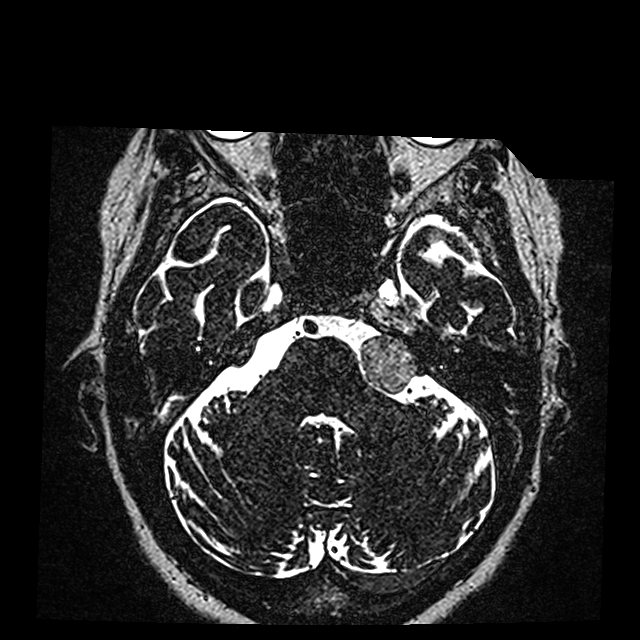
Routine clinical MRI of the inner ear region (axial, 1.5 T), female patient; right side of the patient on the left.
Slice 31 of 72, heavily T2-weighted (0.6 mm spacing, numbered from below).
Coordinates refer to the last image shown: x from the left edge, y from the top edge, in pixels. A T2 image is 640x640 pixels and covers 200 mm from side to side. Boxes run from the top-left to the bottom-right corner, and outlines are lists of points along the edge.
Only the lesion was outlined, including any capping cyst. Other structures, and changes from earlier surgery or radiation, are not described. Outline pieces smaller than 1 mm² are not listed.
Acoustic neuroma (vestibular schwannoma) on the left, outline (363, 341), (360, 358), (367, 380), (385, 393), (393, 395), (402, 393), (420, 370), (420, 359), (413, 348), (390, 336), (374, 336). On this slice it is 20 mm along its longest axis and 17 mm across. Compared with the bright fluid it appears gray.
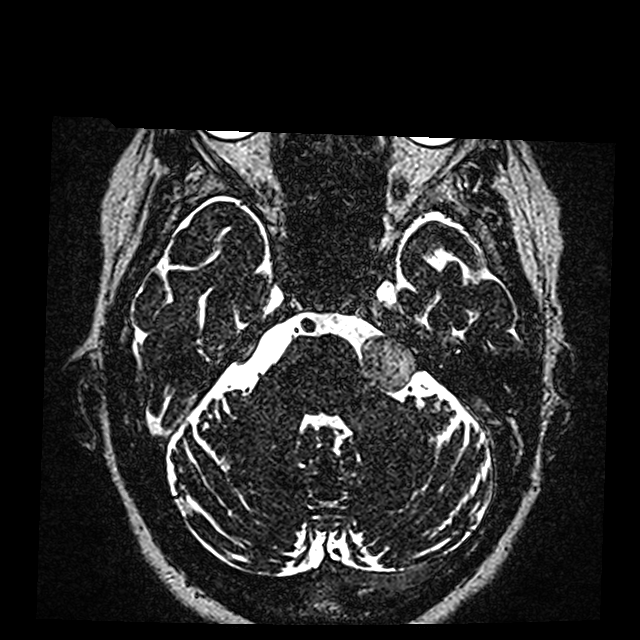
Slice 33 of 72.
Tumor: outline (365, 339), (360, 347), (359, 367), (369, 385), (388, 392), (404, 389), (416, 371), (416, 361), (411, 349), (401, 340), (392, 336), (373, 336). On this slice it is 20 mm along its longest axis and 17 mm across. Compared with the bright fluid it appears gray.
These levels pass through the middle part of the tumor, which is 17 mm tall in all.